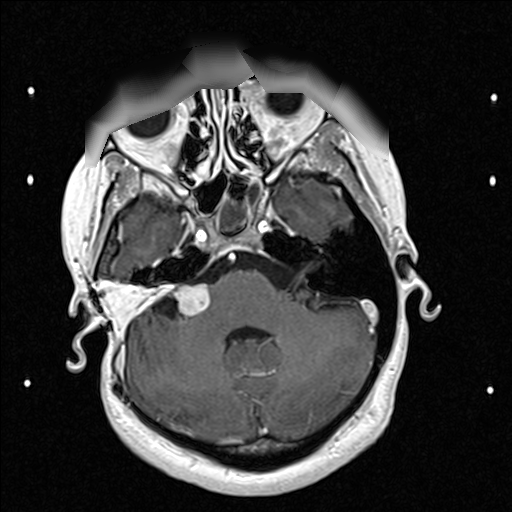
MRI through the posterior fossa, axial plane, 1.5 T. 46-year-old woman; planning study for stereotactic radiosurgery. Anterior is up and the patient's left is on the viewer's right.
Slice 39 of 120, contrast-enhanced T1-weighted 3D gradient-echo (1.5 mm spacing, numbered from below).
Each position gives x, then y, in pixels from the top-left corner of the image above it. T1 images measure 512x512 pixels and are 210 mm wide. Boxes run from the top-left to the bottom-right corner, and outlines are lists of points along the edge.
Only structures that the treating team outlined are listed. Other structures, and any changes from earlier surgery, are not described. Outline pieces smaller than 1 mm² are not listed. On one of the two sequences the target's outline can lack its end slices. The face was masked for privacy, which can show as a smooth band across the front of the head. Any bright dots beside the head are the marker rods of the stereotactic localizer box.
Vestibular schwannoma (acoustic neuroma) on the right, box (x1=173 y1=283 x2=209 y2=316). On this slice it is 16 mm along its longest axis and 15 mm across. Enhancement is strong and mostly uniform.
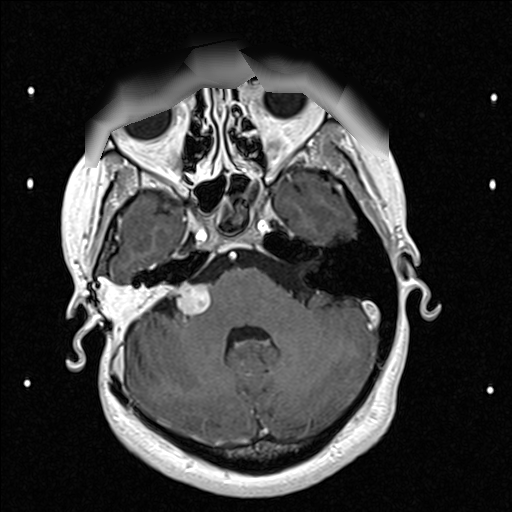
Next slice up, contrast-enhanced T1-weighted 3D gradient-echo (40 of 120).
The tumor on this image: box (x1=177 y1=284 x2=210 y2=315). On this slice it is 15 mm along its longest axis and 14 mm across.
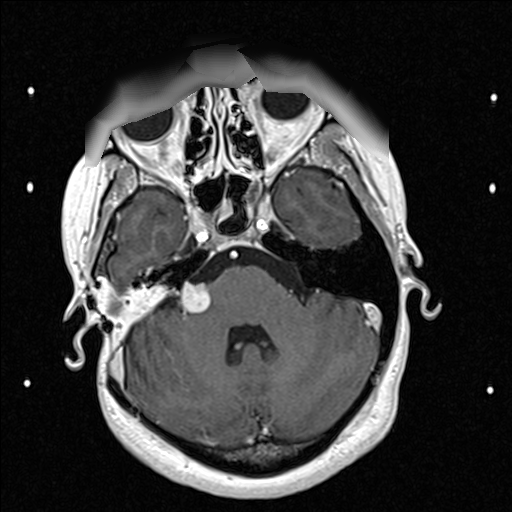
Next slice up, contrast-enhanced T1-weighted 3D gradient-echo (41 of 120).
The tumor on this image: box (x1=181 y1=282 x2=211 y2=313). On this slice it is 14 mm along its longest axis and 12 mm across. The lesion enhances fairly homogeneously.
Largest axial size 16 x 15 mm, craniocaudal extent 18 mm, volume 1.5 cm³ (from the T1 outlines on all slices).